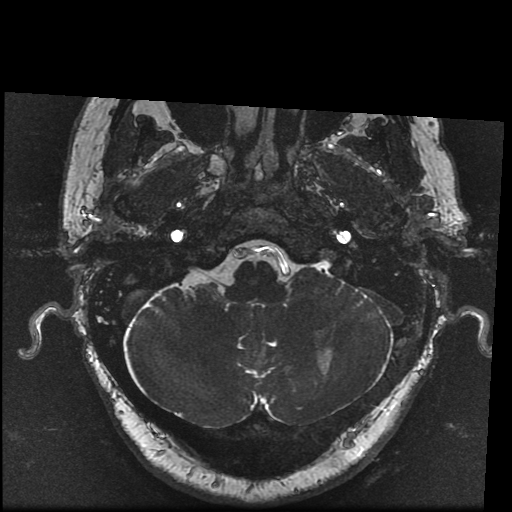
Routine MRI of the internal auditory meatuses and cerebellopontine angles, axial plane, 1.5 T, woman. The patient's left is on the viewer's right.
Heavily T2-weighted 3D FIESTA, slice 9 of 64 (counted upward, 0.5 mm apart).
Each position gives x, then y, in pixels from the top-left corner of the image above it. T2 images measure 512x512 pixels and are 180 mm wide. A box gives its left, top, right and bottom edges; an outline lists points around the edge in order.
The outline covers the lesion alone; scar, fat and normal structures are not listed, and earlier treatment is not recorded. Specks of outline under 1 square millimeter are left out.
There is a left-sided vestibular schwannoma, box {"x1": 309, "y1": 271, "x2": 331, "y2": 292}. Longest in-plane diameter 8 mm, perpendicular width 7.3 mm. Compared with the bright fluid it appears gray.
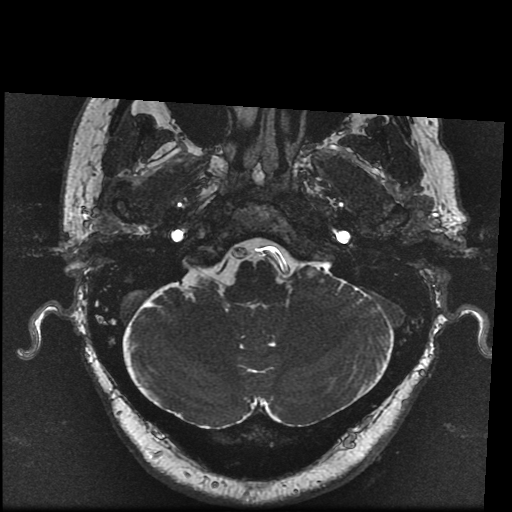
Slice 11 of 64.
Tumor: box {"x1": 300, "y1": 265, "x2": 336, "y2": 291}. Longest in-plane diameter 14 mm, perpendicular width 8.1 mm. It is darker than the cerebrospinal fluid.
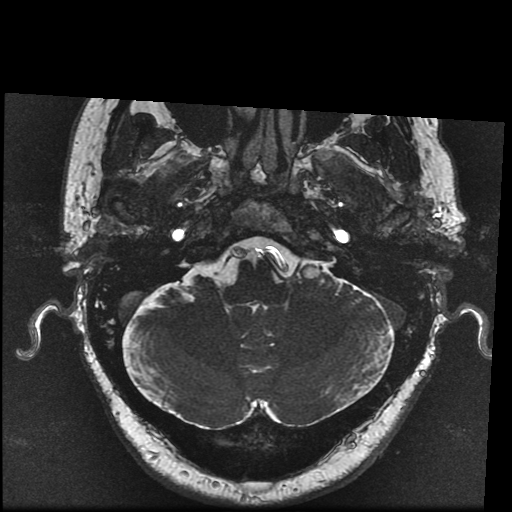
Slice 13 of 64.
Tumor: box {"x1": 300, "y1": 263, "x2": 334, "y2": 290}. Longest in-plane diameter 13 mm, perpendicular width 8.8 mm. Its signal is lower than that of CSF on this sequence.
These levels pass through the lower part of a left vestibular schwannoma that spans 22 mm from bottom to top.